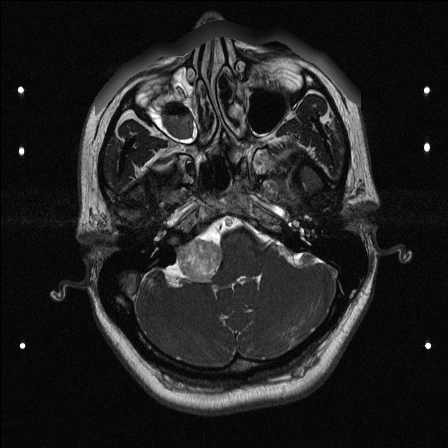
34-year-old female patient. Axial 1.5 T MRI through the skull base and posterior fossa, done to plan Gamma Knife treatment; right side of the patient on the left.
High-resolution T2-weighted (CISS) image, slice 22/80 from the bottom; slice spacing 1.5 mm.
FINDINGS:
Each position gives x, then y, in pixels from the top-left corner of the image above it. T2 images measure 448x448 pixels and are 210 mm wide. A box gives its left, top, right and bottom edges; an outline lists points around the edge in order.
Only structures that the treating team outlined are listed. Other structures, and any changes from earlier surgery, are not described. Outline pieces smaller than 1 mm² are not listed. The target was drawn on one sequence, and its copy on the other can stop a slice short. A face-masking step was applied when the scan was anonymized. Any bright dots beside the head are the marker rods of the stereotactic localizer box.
On the patient's right side there is a vestibular schwannoma (acoustic neuroma): box left=178, top=239, right=223, bottom=283. It measures 22 x 20 mm on this slice (longest diameter and the width at right angles to it). Compared with the bright fluid it appears gray.
Cochlea on the right, box left=158, top=230, right=167, bottom=238.
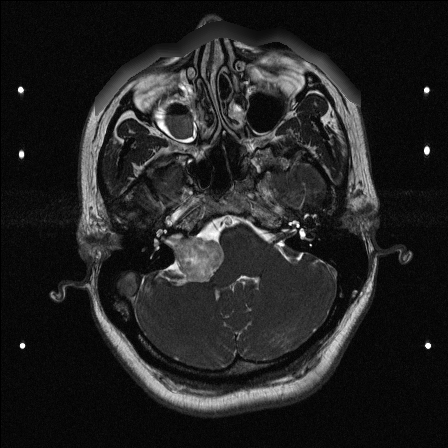
Next slice up, high-resolution T2-weighted (CISS) (23 of 80).
Schwannoma, box left=175, top=237, right=224, bottom=283. It measures 24 x 21 mm on this slice (longest diameter and the width at right angles to it).
Cochlea on the right, box left=156, top=229, right=167, bottom=237.
IMPRESSION:
These levels pass through the middle part of a right vestibular schwannoma (acoustic neuroma) that spans 28 mm from bottom to top.
At their closest over all slices, the outlines of the tumor and the cochlea are 4.2 mm apart.